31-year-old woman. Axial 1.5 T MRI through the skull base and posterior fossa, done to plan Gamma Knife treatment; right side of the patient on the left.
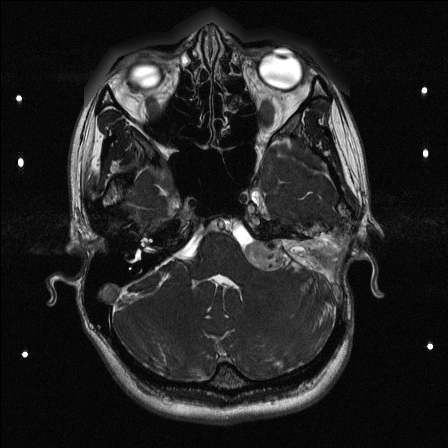
High-resolution T2-weighted (CISS), slice 26 of 80 (counted upward, 1.5 mm apart).
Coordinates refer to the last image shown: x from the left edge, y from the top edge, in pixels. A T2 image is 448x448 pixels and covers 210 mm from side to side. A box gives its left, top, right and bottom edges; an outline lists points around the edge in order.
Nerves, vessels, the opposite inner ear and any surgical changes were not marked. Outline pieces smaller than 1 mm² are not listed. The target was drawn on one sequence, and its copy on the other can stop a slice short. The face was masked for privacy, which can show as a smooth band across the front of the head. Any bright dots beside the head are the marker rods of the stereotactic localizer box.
On the patient's left side there is a vestibular schwannoma: box x1=245, y1=240, x2=285, y2=270. On this slice it is 20 mm along its longest axis and 15 mm across. Its signal is lower than that of CSF on this sequence.
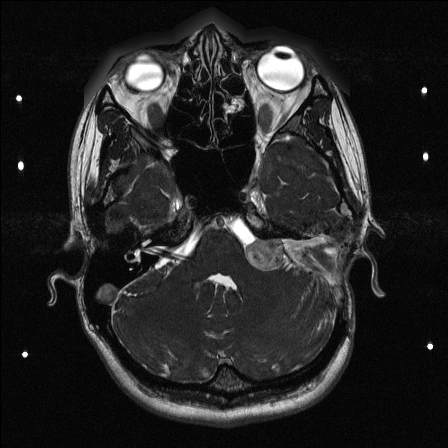
High-resolution T2-weighted (CISS), one slice higher (27/80).
Tumor: box x1=245, y1=239, x2=284, y2=270. On this slice it is 18 mm along its longest axis and 16 mm across.
These levels pass through the middle part of a left vestibular schwannoma that spans 24 mm from bottom to top.